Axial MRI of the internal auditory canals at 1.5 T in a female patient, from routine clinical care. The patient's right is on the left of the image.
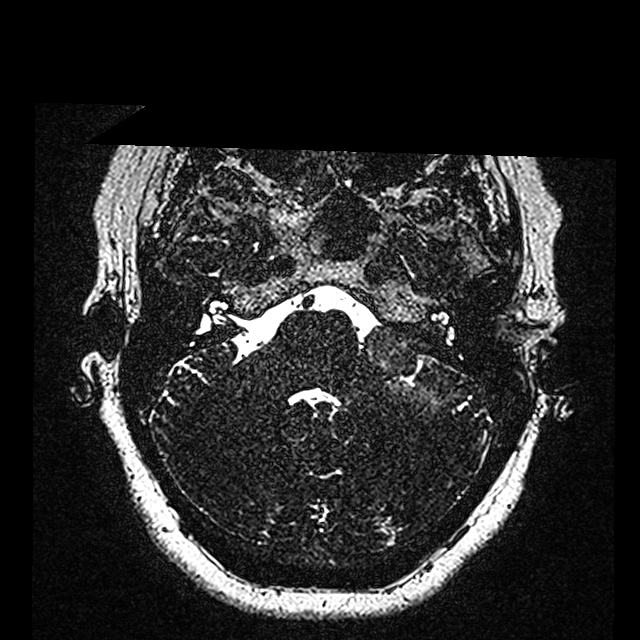
Heavily T2-weighted, slice 36 of 72 (counted upward, 0.6 mm apart).
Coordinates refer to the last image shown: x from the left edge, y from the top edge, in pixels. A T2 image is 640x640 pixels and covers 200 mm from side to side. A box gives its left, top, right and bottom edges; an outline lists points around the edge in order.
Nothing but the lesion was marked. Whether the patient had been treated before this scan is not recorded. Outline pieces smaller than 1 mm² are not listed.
There is a left-sided acoustic neuroma (vestibular schwannoma), box left=364, top=319, right=447, bottom=381. It measures 28 x 18 mm on this slice (longest diameter and the width at right angles to it). It is darker than the cerebrospinal fluid.
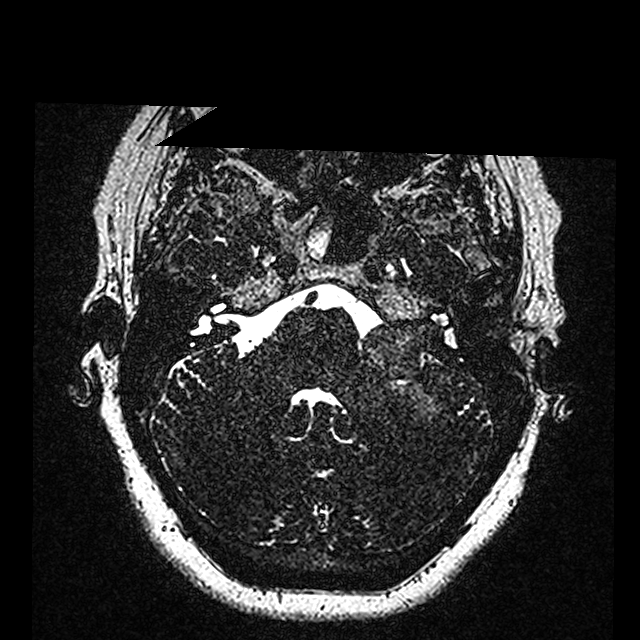
1.2 mm higher: slice 38/72.
Schwannoma, box left=362, top=322, right=443, bottom=384. It measures 26 x 20 mm on this slice (longest diameter and the width at right angles to it).
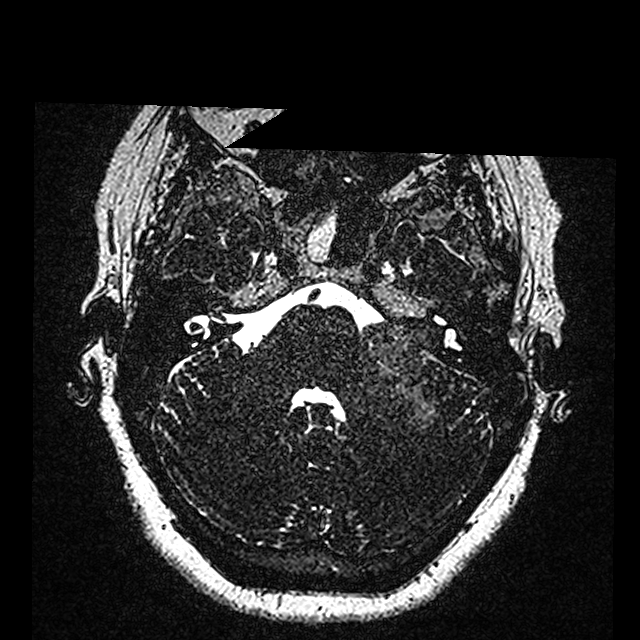
1.2 mm higher: slice 40/72.
Schwannoma, box left=360, top=319, right=445, bottom=386. It measures 28 x 22 mm on this slice (longest diameter and the width at right angles to it).
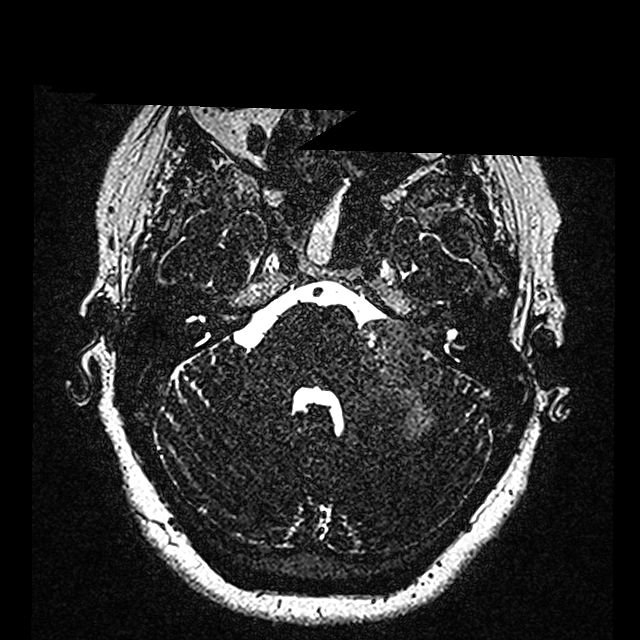
1.2 mm higher: slice 42/72.
Schwannoma, box left=354, top=320, right=445, bottom=393. It measures 30 x 25 mm on this slice (longest diameter and the width at right angles to it). Compared with the bright fluid it appears gray.
Largest axial size 30 x 25 mm, craniocaudal extent 19 mm, volume 4.5 cm³ (from the T2 outlines on all slices).